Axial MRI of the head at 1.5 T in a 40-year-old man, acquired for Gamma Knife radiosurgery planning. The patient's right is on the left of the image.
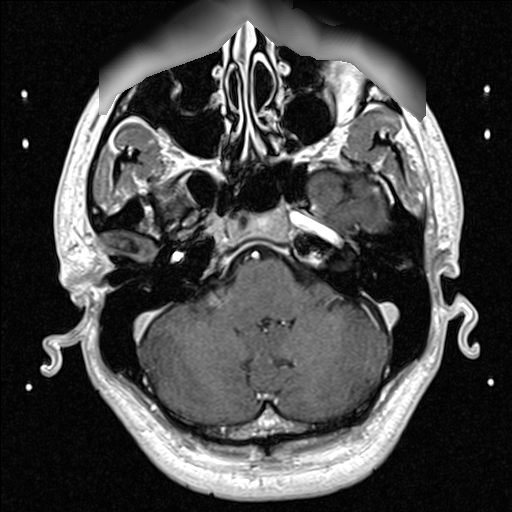
Slice 36 of 120, contrast-enhanced T1-weighted 3D gradient-echo (1.5 mm spacing, numbered from below).
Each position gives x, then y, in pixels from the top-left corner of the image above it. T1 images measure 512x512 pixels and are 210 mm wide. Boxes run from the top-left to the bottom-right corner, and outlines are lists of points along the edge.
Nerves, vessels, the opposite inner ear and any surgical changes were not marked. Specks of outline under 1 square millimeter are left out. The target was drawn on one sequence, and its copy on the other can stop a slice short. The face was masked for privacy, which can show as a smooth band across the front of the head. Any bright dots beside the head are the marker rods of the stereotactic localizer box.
On the patient's right side there is a vestibular schwannoma: box {"left": 209, "top": 294, "right": 219, "bottom": 305}. It measures 4.6 x 4.5 mm on this slice (longest diameter and the width at right angles to it). It enhances and is brighter than brain. This is the lowest slice with a tumor outline.
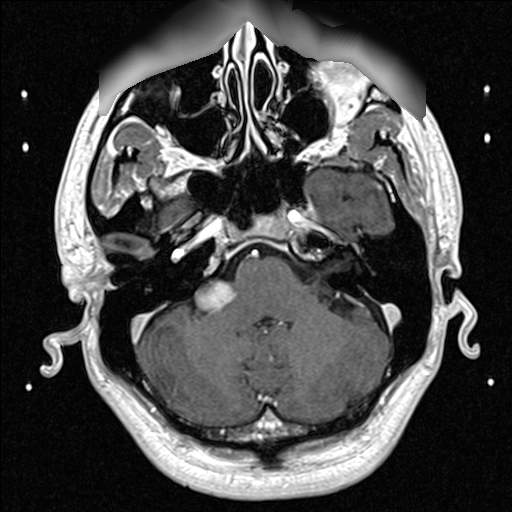
Next slice up, contrast-enhanced T1-weighted 3D gradient-echo (37 of 120).
Schwannoma, box {"left": 196, "top": 281, "right": 234, "bottom": 311}. It measures 16 x 12 mm on this slice (longest diameter and the width at right angles to it).
These levels pass through the lower part of a right vestibular schwannoma that spans 16 mm from bottom to top.